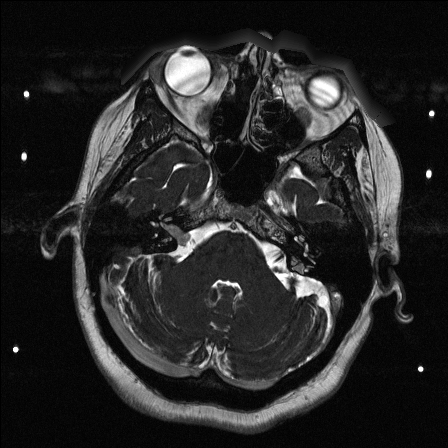
54-year-old woman. Axial 1.5 T MRI through the skull base and posterior fossa, done to plan Gamma Knife treatment; right side of the patient on the left.
Heavily T2-weighted 3D CISS, slice 25 of 80 (counted upward, 1.5 mm apart).
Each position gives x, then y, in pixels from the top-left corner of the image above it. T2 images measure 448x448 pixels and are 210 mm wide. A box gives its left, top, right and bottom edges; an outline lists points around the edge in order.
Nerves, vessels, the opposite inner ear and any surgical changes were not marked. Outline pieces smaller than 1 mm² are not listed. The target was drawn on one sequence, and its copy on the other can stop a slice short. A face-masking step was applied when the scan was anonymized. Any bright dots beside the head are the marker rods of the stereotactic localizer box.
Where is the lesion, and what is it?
Right acoustic neuroma (vestibular schwannoma): outline (188, 242), (183, 245), (179, 244), (176, 239), (163, 228), (163, 224), (175, 226), (179, 228), (183, 233), (189, 234), (190, 238). Longest in-plane diameter 14 mm, perpendicular width 6.9 mm. Its signal is lower than that of CSF on this sequence.
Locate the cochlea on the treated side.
Cochlea on the right, box [165, 217, 172, 221].
This level passes through the middle part of a right acoustic neuroma (vestibular schwannoma) that spans 7.5 mm from bottom to top.
The shortest distance from the tumor to the cochlea, over all slices, is 1.3 mm.